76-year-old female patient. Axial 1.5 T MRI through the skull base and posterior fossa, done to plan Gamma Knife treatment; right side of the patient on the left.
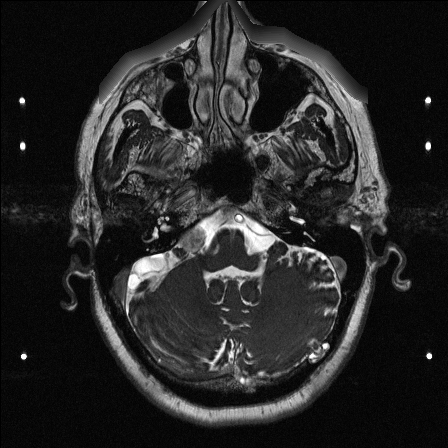
CISS image, slice 25/80 from the bottom; slice spacing 1.5 mm.
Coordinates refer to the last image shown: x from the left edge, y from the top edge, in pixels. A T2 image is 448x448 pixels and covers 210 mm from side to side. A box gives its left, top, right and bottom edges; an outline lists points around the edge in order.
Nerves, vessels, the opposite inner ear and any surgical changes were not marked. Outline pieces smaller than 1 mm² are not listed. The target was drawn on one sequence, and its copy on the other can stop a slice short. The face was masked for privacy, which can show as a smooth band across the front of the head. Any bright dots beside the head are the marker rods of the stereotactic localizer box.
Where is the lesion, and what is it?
Right acoustic neuroma (vestibular schwannoma): box {"x1": 180, "y1": 229, "x2": 205, "y2": 252}. Longest in-plane diameter 12 mm, perpendicular width 11 mm. Its signal is lower than that of CSF on this sequence.
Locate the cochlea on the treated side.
Right cochlea: box {"x1": 157, "y1": 216, "x2": 170, "y2": 225}.
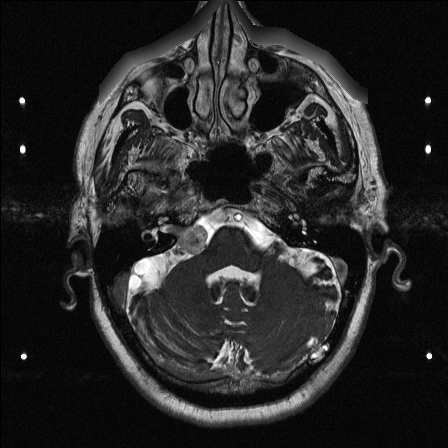
Next slice up, CISS (26 of 80).
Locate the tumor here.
The tumor on this image: box {"x1": 167, "y1": 225, "x2": 207, "y2": 254}. Longest in-plane diameter 19 mm, perpendicular width 14 mm. It is darker than the cerebrospinal fluid.
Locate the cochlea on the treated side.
Right cochlea: box {"x1": 158, "y1": 217, "x2": 169, "y2": 225}.
These levels pass through the lower part of the tumor, which is 16 mm tall in all.
The shortest distance from the tumor to the cochlea, over all slices, is 2.4 mm.